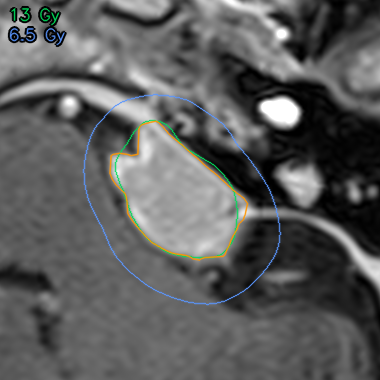
Radiosurgery plan review: outlines and dose lines on magnified axial MRI, field 52 mm wide, radiological orientation. 75-year-old woman.
Lower level, post-gadolinium T1-weighted.
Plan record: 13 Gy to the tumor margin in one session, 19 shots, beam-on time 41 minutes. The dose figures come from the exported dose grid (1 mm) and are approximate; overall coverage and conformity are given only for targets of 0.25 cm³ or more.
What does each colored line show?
The orange line is the outline of the target, a left vestibular schwannoma. The green line is the prescription isodose, 13 Gy, and the blue line is half of it, 6.5 Gy. On this slice about 96% of the target is inside the prescription isodose.
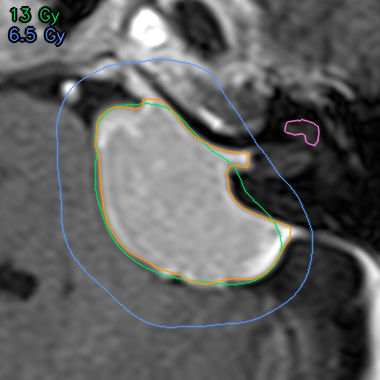
Post-gadolinium T1-weighted, largest cross-section of the target.
Pink: the left cochlea. On this slice about 97% of the target is inside the prescription isodose. The cochlea lies outside the 6.5 Gy line on this slice.
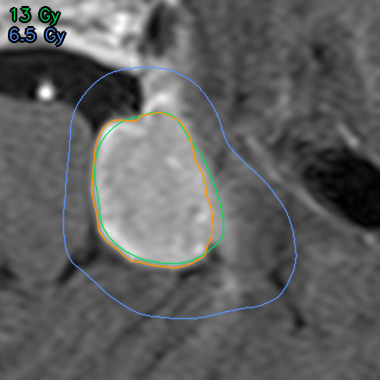
Upper level, post-gadolinium T1-weighted.
On this slice about 94% of the target is inside the prescription isodose.
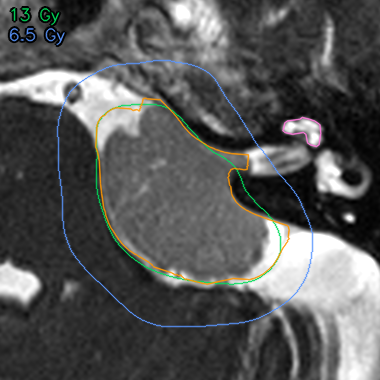
Thin-slice T2-weighted CISS, level of the cochlea.
On this slice about 97% of the target is inside the prescription isodose. The cochlea lies outside the 6.5 Gy line on this slice.
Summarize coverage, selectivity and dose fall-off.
The 13 Gy line is the 47% isodose (maximum about 28 Gy). It encloses 6.8 cm³ and covers about 96% of the 6.4 cm³ target, with selectivity near 0.91, a Paddick index near 0.87 and a gradient index near 2.6.
Whole-cochlea dose: mean ~3.1 Gy, maximum ~4 Gy.